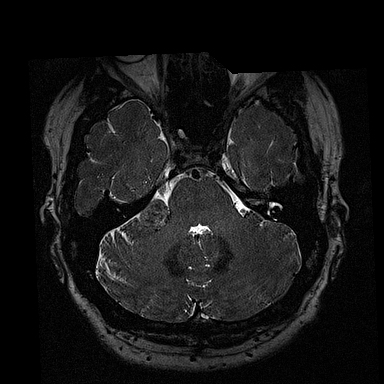
Axial MRI of the internal auditory canals at 3 T in a man, from routine clinical care. The patient's right is on the left of the image.
Slice 39 of 60, heavily T2-weighted (0.5 mm spacing, numbered from below).
Findings:
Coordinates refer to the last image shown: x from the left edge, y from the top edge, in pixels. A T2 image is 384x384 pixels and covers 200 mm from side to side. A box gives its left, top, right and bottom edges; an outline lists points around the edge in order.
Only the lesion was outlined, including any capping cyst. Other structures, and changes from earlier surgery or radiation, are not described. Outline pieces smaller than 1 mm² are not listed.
There is a right-sided vestibular schwannoma, outline [164, 201], [162, 200], [152, 201], [141, 213], [141, 220], [144, 226], [148, 227], [156, 226], [158, 223], [162, 222], [167, 218], [168, 216], [167, 205]. Longest in-plane diameter 17 mm, perpendicular width 12 mm. Compared with the bright fluid it appears gray.
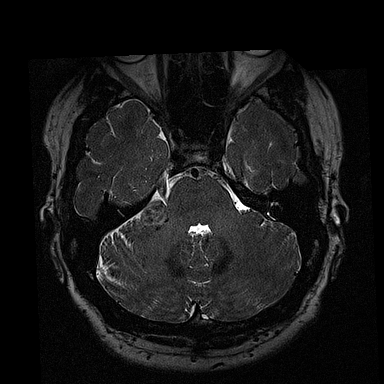
Slice 41 of 60.
The tumor on this image: outline [161, 201], [155, 200], [154, 202], [150, 203], [142, 211], [141, 221], [145, 225], [147, 225], [147, 226], [160, 225], [162, 222], [164, 222], [167, 219], [168, 211], [166, 210], [165, 204], [162, 203]. Longest in-plane diameter 15 mm, perpendicular width 12 mm. Its signal is lower than that of CSF on this sequence.
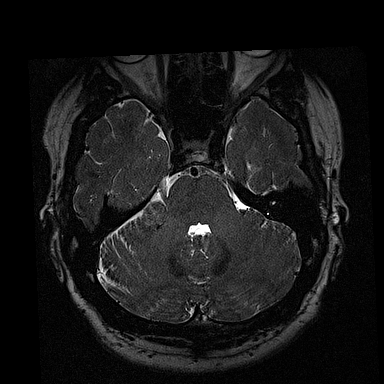
Slice 43 of 60.
The tumor on this image: outline [165, 204], [163, 204], [161, 202], [155, 202], [155, 203], [149, 205], [146, 209], [144, 209], [143, 217], [142, 217], [143, 222], [150, 225], [150, 226], [162, 223], [165, 220], [165, 217], [167, 215]. Longest in-plane diameter 15 mm, perpendicular width 12 mm. Compared with the bright fluid it appears gray.
Summary:
These levels pass through the upper part of the tumor, which is 16 mm tall in all.